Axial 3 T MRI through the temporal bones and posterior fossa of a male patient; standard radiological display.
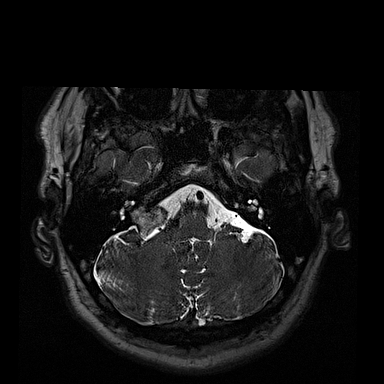
T2-weighted 3D SPACE, slice 20 of 60 (counted upward, 0.5 mm apart).
Findings:
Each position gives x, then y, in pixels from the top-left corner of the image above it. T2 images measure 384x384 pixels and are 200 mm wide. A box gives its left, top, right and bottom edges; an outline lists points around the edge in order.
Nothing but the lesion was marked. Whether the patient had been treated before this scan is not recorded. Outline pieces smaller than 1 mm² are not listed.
Right vestibular schwannoma: box [130, 205, 168, 238]. Longest in-plane diameter 20 mm, perpendicular width 18 mm. Compared with the bright fluid it appears gray.
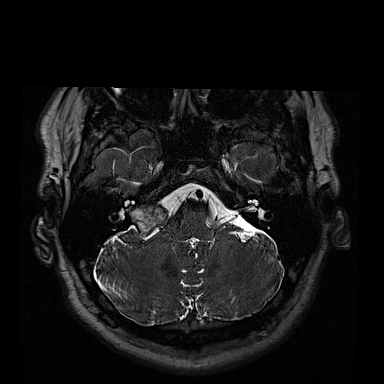
Slice 22 of 60, 1 mm higher.
Schwannoma, box [130, 203, 169, 236]. Longest in-plane diameter 21 mm, perpendicular width 16 mm.
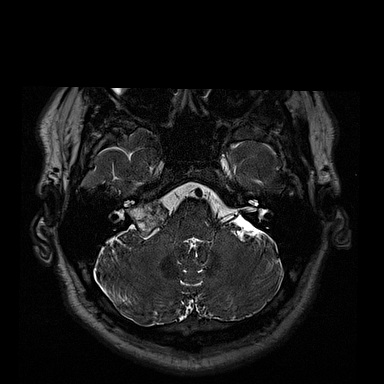
Slice 24 of 60, 1 mm higher.
Schwannoma, box [127, 201, 169, 237]. Longest in-plane diameter 22 mm, perpendicular width 20 mm.
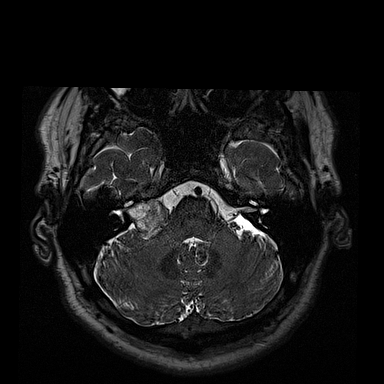
Slice 26 of 60, 1 mm higher.
Schwannoma, box [127, 198, 171, 239]. Longest in-plane diameter 24 mm, perpendicular width 22 mm.
IMPRESSION:
These levels pass through the lower part of the tumor, which is 22 mm tall in all.